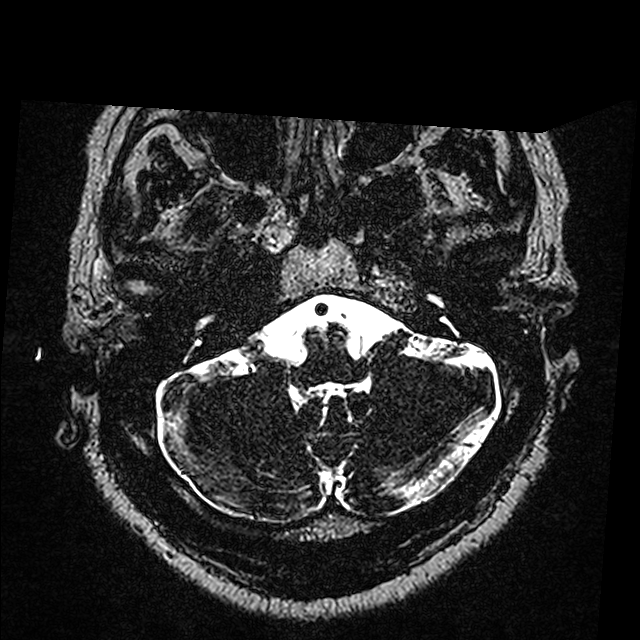
Axial 1.5 T MRI through the temporal bones and posterior fossa of a male patient; standard radiological display.
Slice 29 of 72, high-resolution T2-weighted (SPACE) (0.6 mm spacing, numbered from below).
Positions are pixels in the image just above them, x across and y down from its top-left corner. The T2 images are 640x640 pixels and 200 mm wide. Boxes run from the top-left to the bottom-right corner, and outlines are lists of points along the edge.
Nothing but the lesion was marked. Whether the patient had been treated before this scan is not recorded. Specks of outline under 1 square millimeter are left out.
Right vestibular schwannoma: box x1=246, y1=343, x2=262, y2=354. It measures 5.8 x 3.7 mm on this slice (longest diameter and the width at right angles to it). The tumor's outline begins on this slice and continues upward.
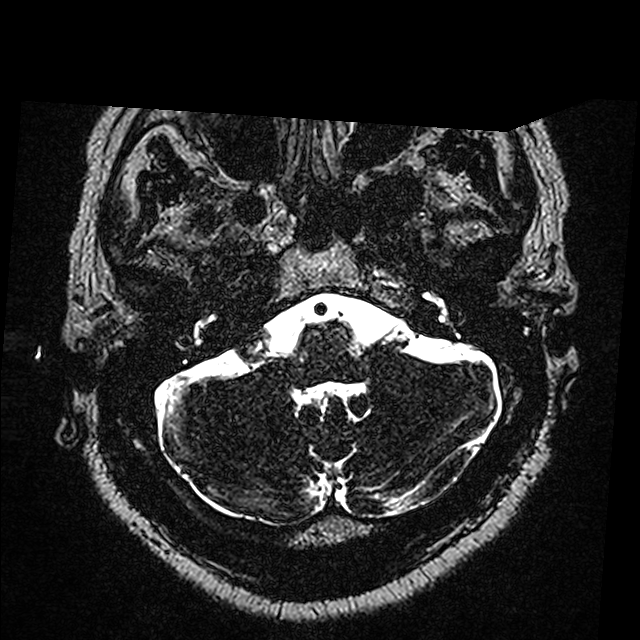
Slice 31 of 72.
The tumor on this image: box x1=237, y1=329, x2=266, y2=364. It measures 12 x 9 mm on this slice (longest diameter and the width at right angles to it). Its signal is lower than that of CSF on this sequence.
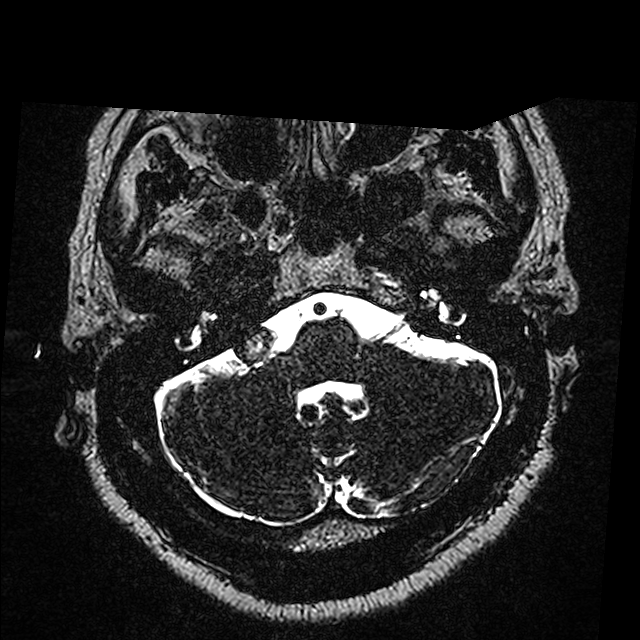
Slice 33 of 72.
The tumor on this image: box x1=233, y1=323, x2=272, y2=367. It measures 14 x 12 mm on this slice (longest diameter and the width at right angles to it). Compared with the bright fluid it appears gray.
These levels pass through the lower part of a right vestibular schwannoma that spans 11 mm from bottom to top.